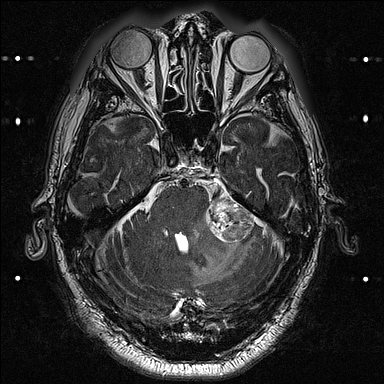
MRI through the posterior fossa, axial plane, 1.5 T. 84-year-old man; planning study for stereotactic radiosurgery. Anterior is up and the patient's left is on the viewer's right.
Slice 26 of 40, T2-weighted 3D turbo spin-echo (1.5 mm spacing, numbered from below).
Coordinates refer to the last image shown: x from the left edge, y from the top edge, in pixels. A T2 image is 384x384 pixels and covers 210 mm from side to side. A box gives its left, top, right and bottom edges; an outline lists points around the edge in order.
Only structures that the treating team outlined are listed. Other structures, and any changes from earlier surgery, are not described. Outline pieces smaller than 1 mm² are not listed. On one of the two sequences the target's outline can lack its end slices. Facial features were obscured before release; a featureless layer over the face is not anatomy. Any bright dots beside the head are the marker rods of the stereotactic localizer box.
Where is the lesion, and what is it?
There is a left-sided acoustic neuroma (vestibular schwannoma), box (x1=206 y1=197 x2=254 y2=242). Longest in-plane diameter 26 mm, perpendicular width 24 mm.
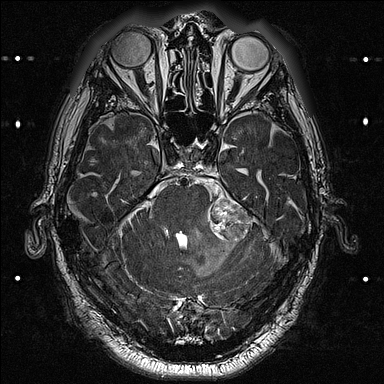
Slice 27 of 40, T2-weighted 3D turbo spin-echo.
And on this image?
The tumor on this image: box (x1=207 y1=198 x2=251 y2=241). Longest in-plane diameter 25 mm, perpendicular width 22 mm.
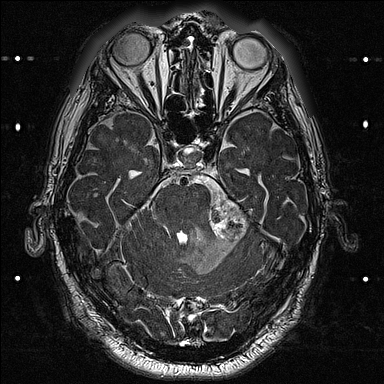
Slice 28 of 40, T2-weighted 3D turbo spin-echo.
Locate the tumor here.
The tumor on this image: box (x1=209 y1=201 x2=247 y2=239). Longest in-plane diameter 23 mm, perpendicular width 18 mm.
These levels pass through the upper part of the tumor, which is 30 mm tall in all.